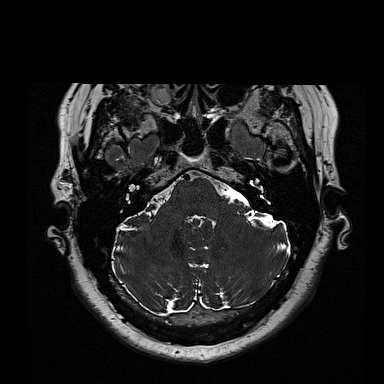
Axial 3 T MRI through the temporal bones and posterior fossa of a female patient; standard radiological display.
Slice 32 of 60, heavily T2-weighted (0.5 mm spacing, numbered from below).
FINDINGS:
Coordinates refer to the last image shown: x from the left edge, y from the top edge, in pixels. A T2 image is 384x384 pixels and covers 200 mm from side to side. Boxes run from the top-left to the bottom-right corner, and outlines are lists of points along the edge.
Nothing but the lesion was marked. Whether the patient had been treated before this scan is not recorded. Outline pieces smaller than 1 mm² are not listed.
Vestibular schwannoma on the right, box x1=142, y1=193, x2=151, y2=199. On this slice it is 4.7 mm along its longest axis and 3.3 mm across. This slice clips the lower edge of the tumor.
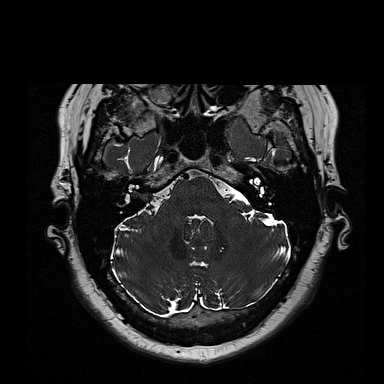
Slice 34 of 60.
Schwannoma, box x1=133, y1=192, x2=153, y2=203. On this slice it is 11 mm along its longest axis and 6 mm across. Compared with the bright fluid it appears gray.
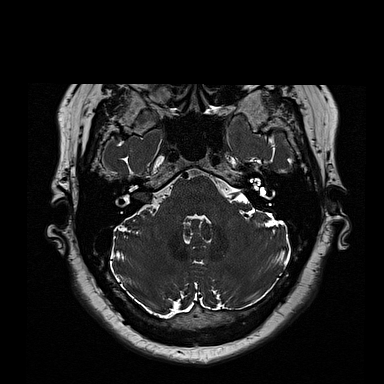
Slice 36 of 60.
Schwannoma, box x1=134, y1=193, x2=152, y2=203. On this slice it is 9.7 mm along its longest axis and 5.8 mm across. It is darker than the cerebrospinal fluid.
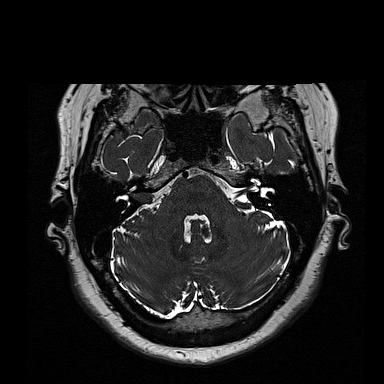
Slice 38 of 60.
Schwannoma, box x1=131, y1=193, x2=155, y2=204. On this slice it is 12 mm along its longest axis and 5.9 mm across.
Impression:
The tumor is at its widest on slice 38: 12 x 5.9 mm. Over all slices it is 8 mm tall, with a volume of 0.24 cm³.